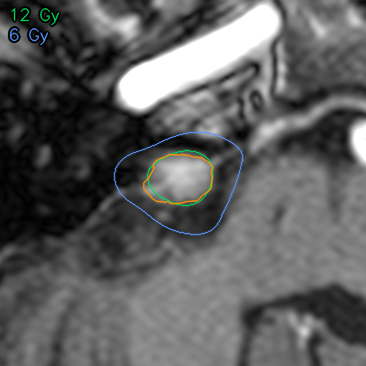
Radiosurgery plan review: outlines and dose lines on magnified axial MRI, field 50 mm wide, radiological orientation. 56-year-old male patient.
Contrast-enhanced T1-weighted, lower part of the target.
FINDINGS:
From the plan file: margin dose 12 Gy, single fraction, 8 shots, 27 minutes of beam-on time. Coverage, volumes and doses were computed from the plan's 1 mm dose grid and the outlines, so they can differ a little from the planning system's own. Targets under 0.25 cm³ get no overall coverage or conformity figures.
The orange line is the outline of the target, a right vestibular schwannoma (acoustic neuroma). The green line is the prescription isodose, 12 Gy, and the blue line is half of it, 6 Gy. On this slice about 94% of the target is inside the prescription isodose.
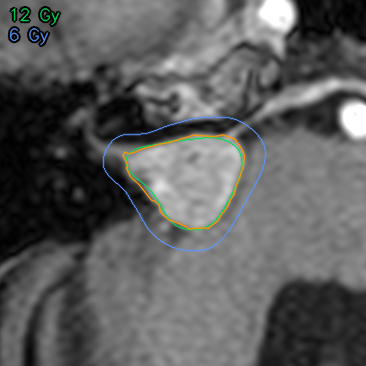
Contrast-enhanced T1-weighted, largest cross-section of the target.
On this slice about 94% of the target is inside the prescription isodose.
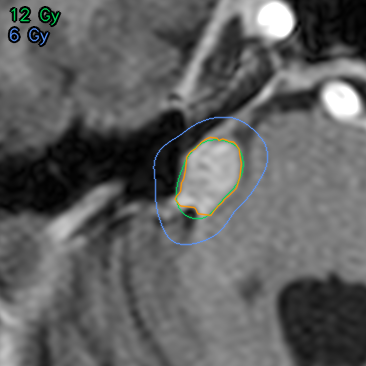
Contrast-enhanced T1-weighted, upper part of the target.
On this slice about 98% of the target is inside the prescription isodose.
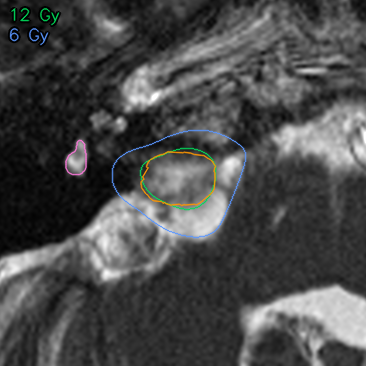
Heavily T2-weighted 3D CISS, level of the cochlea.
The pink line outlines the right cochlea. On this slice about 97% of the target is inside the prescription isodose. On this slice the 6 Gy line does not reach the cochlea.
Impression:
Target 1.1 cm³; prescription isodose volume 1.1 cm³; coverage ~95%; selectivity ~0.95; Paddick conformity index ~0.91; gradient index ~2.6; maximum dose ~26 Gy (prescription at the 47% isodose).
Over all its slices, the cochlea receives a mean dose of about 2.5 Gy and a maximum of about 3.2 Gy.